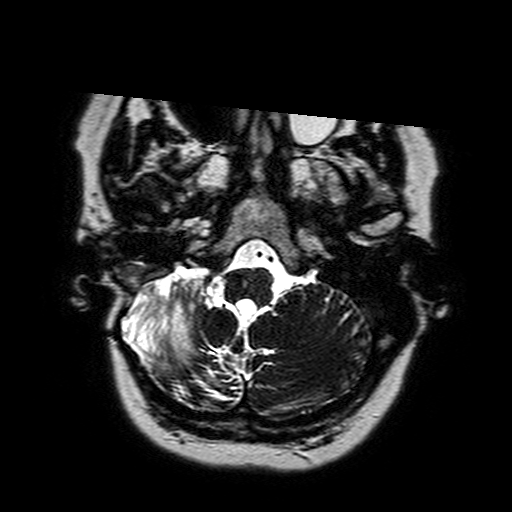
Routine clinical MRI of the inner ear region (axial, 1.5 T), woman; right side of the patient on the left.
T2-weighted 3D DRIVE image, slice 23/72 from the bottom; slice spacing 0.6 mm.
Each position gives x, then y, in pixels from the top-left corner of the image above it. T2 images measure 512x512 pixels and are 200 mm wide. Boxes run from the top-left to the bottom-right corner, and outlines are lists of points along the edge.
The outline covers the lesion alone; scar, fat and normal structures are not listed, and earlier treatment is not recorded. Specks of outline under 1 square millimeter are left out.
Right vestibular schwannoma: box {"left": 223, "top": 259, "right": 230, "bottom": 268}. It measures 3.8 x 2.1 mm on this slice (longest diameter and the width at right angles to it). This is the lowest slice with a tumor outline.
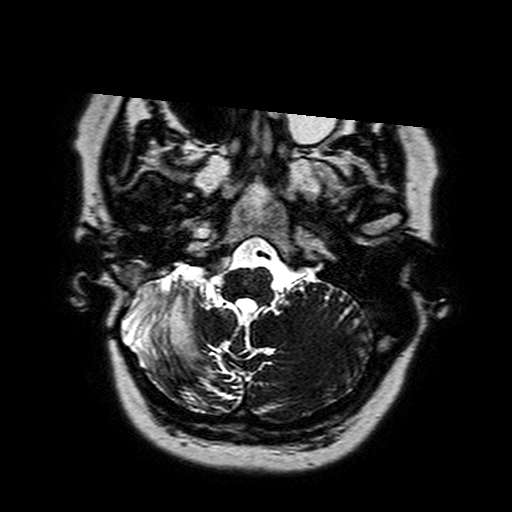
Slice 25 of 72, 1.2 mm higher.
Tumor: outline [231,257], [223,257], [216,264], [207,265], [207,271], [209,271], [210,273], [213,273], [213,274], [219,274], [221,272], [224,272], [231,265]. It measures 11 x 5.6 mm on this slice (longest diameter and the width at right angles to it). Its signal is lower than that of CSF on this sequence.
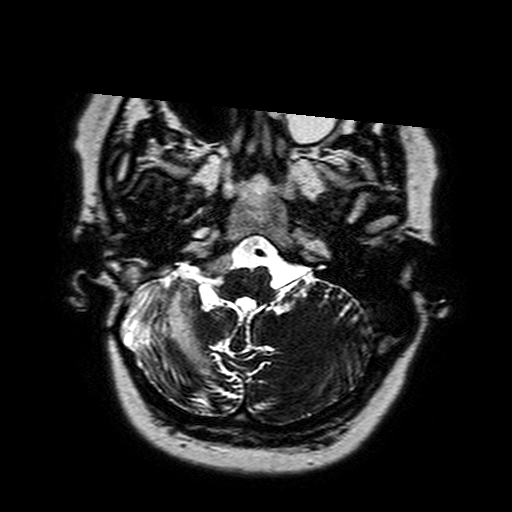
Slice 27 of 72, 1.2 mm higher.
Tumor: outline [230,252], [226,252], [224,254], [221,254], [203,264], [203,271], [209,278], [211,278], [211,279], [223,279], [229,274], [229,272], [232,269], [232,255], [230,254]. It measures 13 x 10 mm on this slice (longest diameter and the width at right angles to it).
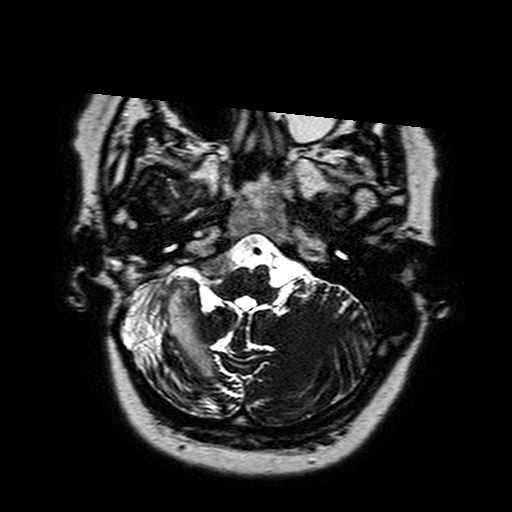
Slice 29 of 72, 1.2 mm higher.
Tumor: outline [228,253], [215,253], [212,257], [206,259], [203,263], [200,264], [199,272], [203,275], [203,277], [205,277], [206,279], [211,279], [212,281], [218,281], [220,278], [225,277], [228,274], [228,269], [229,269]. It measures 14 x 9.9 mm on this slice (longest diameter and the width at right angles to it).
These levels pass through the lower part of a right vestibular schwannoma that spans 20 mm from bottom to top.